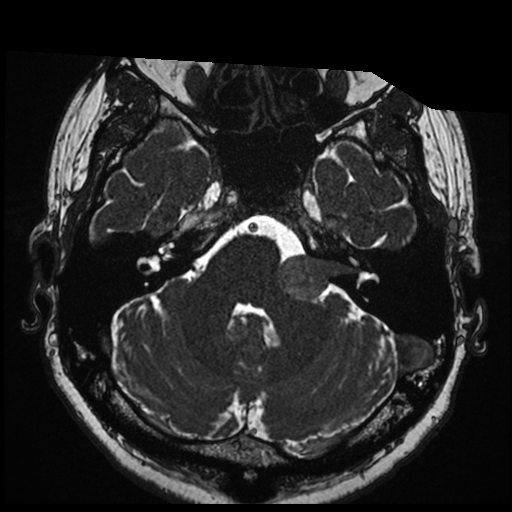
Routine MRI of the internal auditory meatuses and cerebellopontine angles, axial plane, 1.5 T, male patient. The patient's left is on the viewer's right.
Slice 59 of 116, high-resolution T2-weighted (FIESTA) (0.5 mm spacing, numbered from below).
FINDINGS:
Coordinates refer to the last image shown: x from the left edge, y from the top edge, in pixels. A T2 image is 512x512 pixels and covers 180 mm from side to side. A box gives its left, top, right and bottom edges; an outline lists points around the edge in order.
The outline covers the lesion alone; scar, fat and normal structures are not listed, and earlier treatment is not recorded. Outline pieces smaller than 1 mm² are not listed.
Left acoustic neuroma (vestibular schwannoma): outline (278 284), (280 289), (291 297), (313 299), (320 296), (327 289), (331 276), (355 274), (358 270), (341 263), (316 260), (300 255), (284 261), (278 271). Longest in-plane diameter 28 mm, perpendicular width 16 mm. Its signal is lower than that of CSF on this sequence.
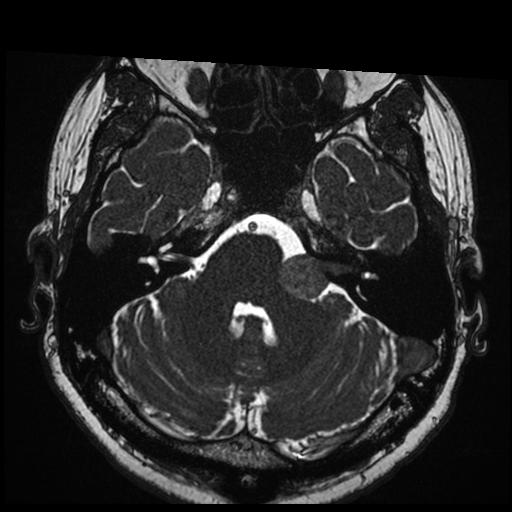
1 mm higher: slice 61/116.
The tumor on this image: outline (279 281), (288 293), (302 298), (316 298), (328 285), (327 273), (339 276), (344 272), (353 272), (354 268), (347 264), (329 262), (314 256), (295 255), (282 262), (279 270). Longest in-plane diameter 27 mm, perpendicular width 16 mm. It is darker than the cerebrospinal fluid.
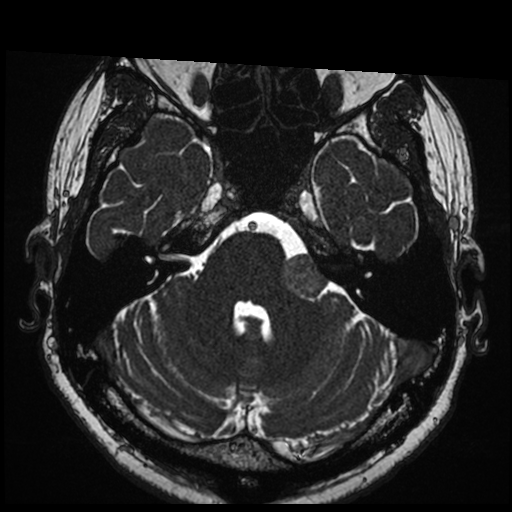
1 mm higher: slice 63/116.
The tumor on this image: outline (289 257), (283 262), (282 266), (283 286), (295 297), (306 301), (315 301), (327 286), (328 279), (318 271), (310 255), (301 254). Longest in-plane diameter 18 mm, perpendicular width 15 mm.
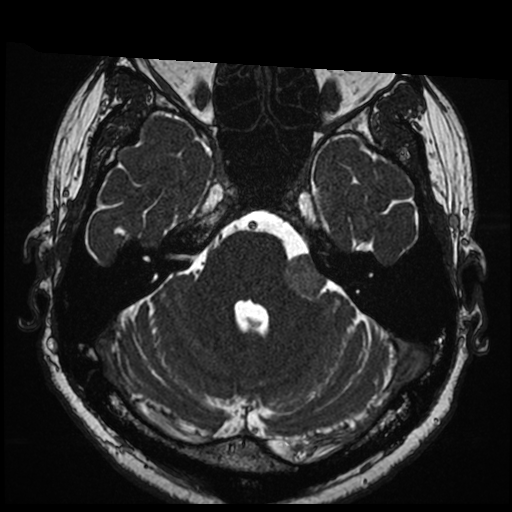
1 mm higher: slice 65/116.
The tumor on this image: outline (295 256), (287 262), (284 270), (284 280), (286 281), (286 285), (291 291), (301 297), (313 298), (323 290), (327 284), (327 280), (317 272), (315 265), (311 261), (310 254). Longest in-plane diameter 16 mm, perpendicular width 13 mm. Compared with the bright fluid it appears gray.
Summary:
These levels pass through the upper part of a left acoustic neuroma (vestibular schwannoma) that spans 18 mm from bottom to top.